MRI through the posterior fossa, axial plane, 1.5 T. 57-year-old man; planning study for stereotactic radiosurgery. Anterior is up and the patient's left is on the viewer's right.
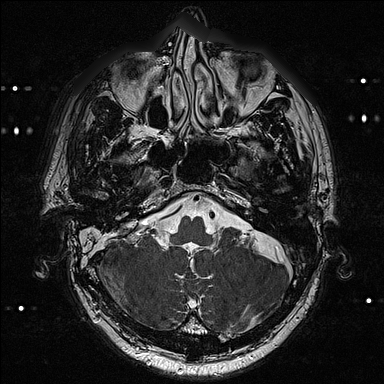
High-resolution T2-weighted, slice 18 of 40 (counted upward, 1.5 mm apart).
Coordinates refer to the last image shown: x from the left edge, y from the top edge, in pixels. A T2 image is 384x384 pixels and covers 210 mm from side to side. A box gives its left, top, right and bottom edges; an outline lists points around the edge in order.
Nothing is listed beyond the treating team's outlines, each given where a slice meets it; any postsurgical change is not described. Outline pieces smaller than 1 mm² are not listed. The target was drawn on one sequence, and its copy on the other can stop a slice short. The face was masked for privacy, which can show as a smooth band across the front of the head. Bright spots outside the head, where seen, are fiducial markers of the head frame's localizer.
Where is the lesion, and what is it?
Right vestibular schwannoma: outline (x=151, y=225), (x=150, y=229), (x=145, y=235), (x=134, y=240), (x=127, y=238), (x=127, y=236), (x=131, y=234), (x=136, y=229), (x=139, y=223). Longest in-plane diameter 15 mm, perpendicular width 7 mm.
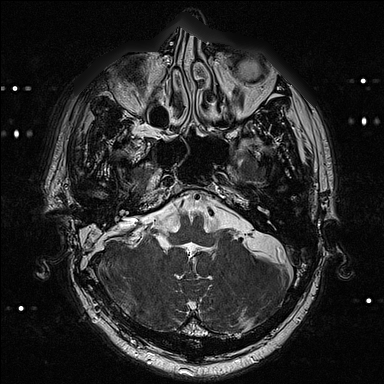
Slice 19 of 40, high-resolution T2-weighted.
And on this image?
Tumor: box x1=119, y1=220, x2=151, y2=241. Longest in-plane diameter 19 mm, perpendicular width 8.2 mm.
These levels pass through the lower part of the tumor, which is 10 mm tall in all.